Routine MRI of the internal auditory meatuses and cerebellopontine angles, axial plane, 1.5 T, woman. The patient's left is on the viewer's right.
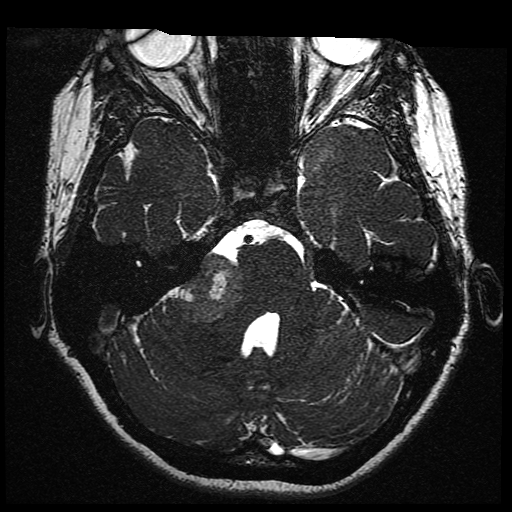
FIESTA image, slice 63/96 from the bottom; slice spacing 0.4 mm.
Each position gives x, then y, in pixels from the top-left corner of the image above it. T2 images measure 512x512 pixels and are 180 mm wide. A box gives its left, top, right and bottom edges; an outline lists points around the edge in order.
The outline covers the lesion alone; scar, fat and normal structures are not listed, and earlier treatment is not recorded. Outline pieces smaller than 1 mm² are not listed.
On the patient's right side there is a vestibular schwannoma (acoustic neuroma): outline (205, 253), (195, 275), (182, 283), (171, 299), (178, 311), (195, 322), (226, 320), (236, 313), (241, 305), (242, 281), (239, 268), (227, 257), (217, 253). It measures 27 x 24 mm on this slice (longest diameter and the width at right angles to it). Its signal is lower than that of CSF on this sequence.
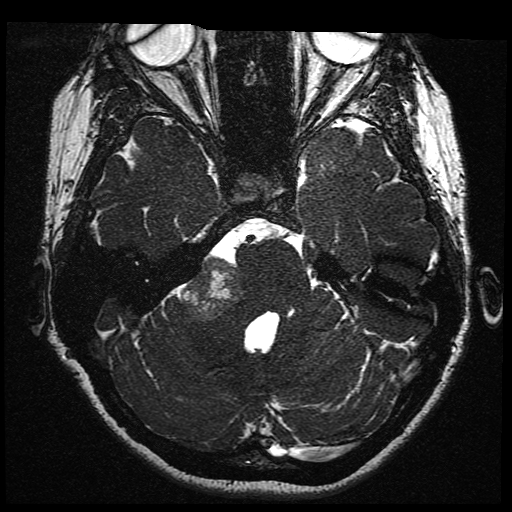
Slice 66 of 96.
Tumor: outline (228, 260), (207, 260), (197, 275), (182, 288), (182, 304), (193, 322), (212, 322), (227, 308), (238, 303), (241, 296), (239, 278). It measures 25 x 20 mm on this slice (longest diameter and the width at right angles to it). It is darker than the cerebrospinal fluid.
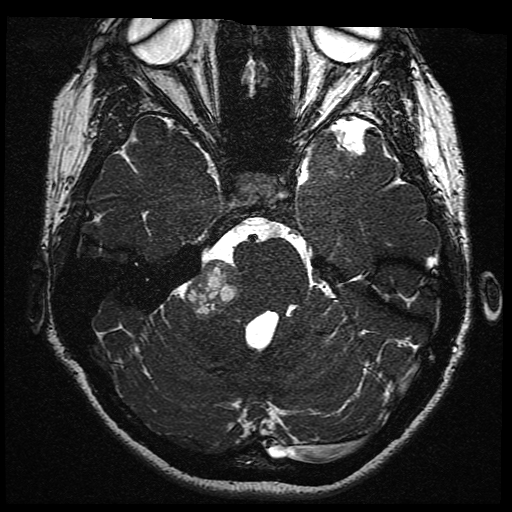
Slice 69 of 96.
Tumor: outline (239, 268), (223, 260), (213, 260), (206, 263), (186, 285), (187, 303), (191, 305), (193, 313), (200, 322), (209, 322), (229, 309), (240, 297), (242, 277). It measures 23 x 18 mm on this slice (longest diameter and the width at right angles to it).
These levels pass through the upper part of the tumor, which is 33 mm tall in all.